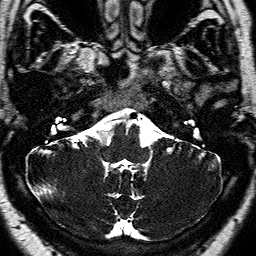
Axial MRI of the internal auditory canals at 1.5 T in a female patient, from routine clinical care. The patient's right is on the left of the image.
Heavily T2-weighted image, slice 16/40 from the bottom; slice spacing 0.7 mm.
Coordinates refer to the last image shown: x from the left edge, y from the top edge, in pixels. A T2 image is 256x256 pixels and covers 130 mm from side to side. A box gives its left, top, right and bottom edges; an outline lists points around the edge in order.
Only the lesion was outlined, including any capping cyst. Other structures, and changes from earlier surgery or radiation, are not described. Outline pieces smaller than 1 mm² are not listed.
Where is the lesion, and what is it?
Left vestibular schwannoma: box (x1=182 y1=125 x2=192 y2=132). On this slice it is 5.8 mm along its longest axis and 3.4 mm across. This is the lowest slice with a tumor outline.
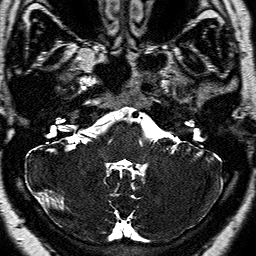
Slice 18 of 40.
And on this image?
Schwannoma, box (x1=173 y1=128 x2=193 y2=136). On this slice it is 10 mm along its longest axis and 3.6 mm across.
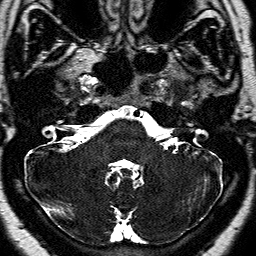
Slice 20 of 40.
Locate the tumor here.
Schwannoma, box (x1=172 y1=128 x2=189 y2=137). On this slice it is 9.3 mm along its longest axis and 4 mm across.
Largest axial size 10 x 3.6 mm, craniocaudal extent 4.2 mm, volume 0.08 cm³ (from the T2 outlines on all slices).